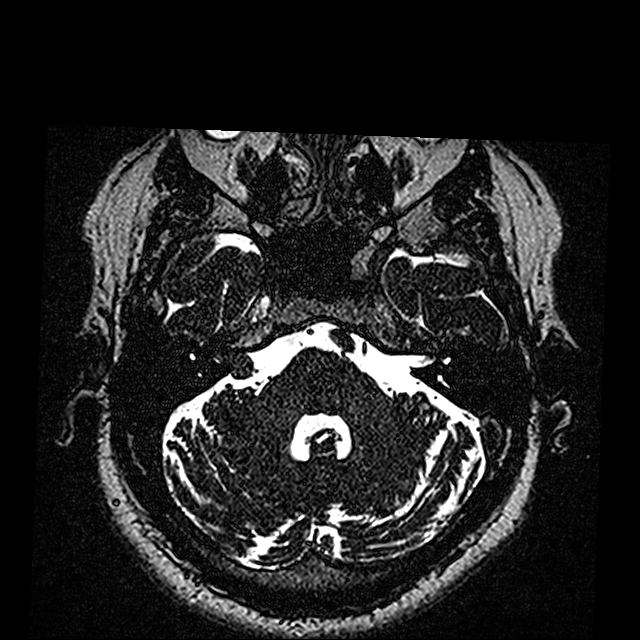
Axial 1.5 T MRI through the temporal bones and posterior fossa of a man; standard radiological display.
High-resolution T2-weighted (SPACE) image, slice 39/72 from the bottom; slice spacing 0.6 mm.
FINDINGS:
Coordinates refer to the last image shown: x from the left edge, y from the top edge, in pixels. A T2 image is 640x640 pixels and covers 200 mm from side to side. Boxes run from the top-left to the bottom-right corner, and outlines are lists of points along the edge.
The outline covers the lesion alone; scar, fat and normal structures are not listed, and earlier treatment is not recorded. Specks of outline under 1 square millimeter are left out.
Right acoustic neuroma (vestibular schwannoma): box [219, 352, 255, 380]. On this slice it is 12 mm along its longest axis and 8.6 mm across. Its signal is lower than that of CSF on this sequence.
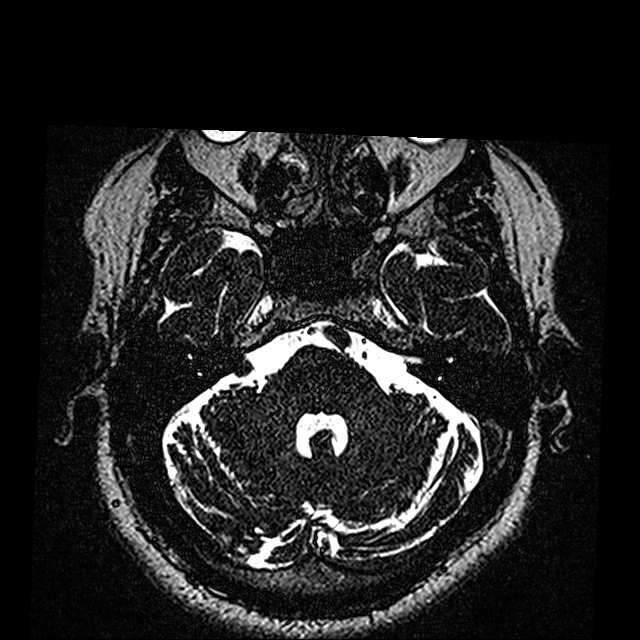
1.2 mm higher: slice 41/72.
Schwannoma, box [237, 361, 252, 376]. On this slice it is 5.8 mm along its longest axis and 4 mm across.
Summary:
These levels pass through the upper part of a right acoustic neuroma (vestibular schwannoma) that spans 6.6 mm from bottom to top.